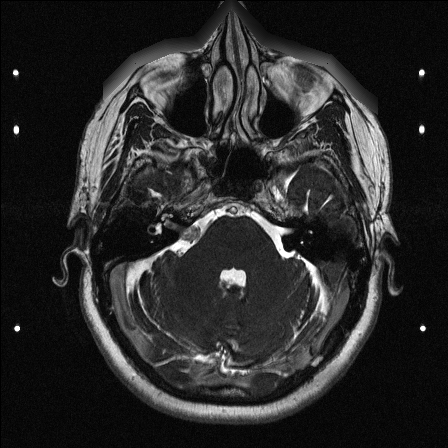
Axial MRI of the head at 1.5 T in a 64-year-old woman, acquired for Gamma Knife radiosurgery planning. The patient's right is on the left of the image.
Thin-slice T2-weighted CISS, slice 33 of 80 (counted upward, 1.5 mm apart).
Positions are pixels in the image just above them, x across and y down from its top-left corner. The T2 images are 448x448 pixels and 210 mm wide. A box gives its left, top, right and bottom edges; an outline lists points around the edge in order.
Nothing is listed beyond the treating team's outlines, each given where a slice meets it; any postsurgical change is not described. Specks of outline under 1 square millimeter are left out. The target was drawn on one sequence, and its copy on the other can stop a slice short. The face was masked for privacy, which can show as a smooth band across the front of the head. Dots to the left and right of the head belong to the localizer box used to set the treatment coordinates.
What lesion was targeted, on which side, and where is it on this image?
On the patient's right side there is a vestibular schwannoma (acoustic neuroma): outline (199,234), (196,238), (191,241), (183,239), (180,237), (179,232), (177,230), (169,228), (165,226), (167,223), (173,223), (185,229), (192,226), (194,226), (198,229). On this slice it is 16 mm along its longest axis and 7.4 mm across. Compared with the bright fluid it appears gray.
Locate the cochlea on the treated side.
The right cochlea: box (x1=161 y1=214 x2=173 y2=221).
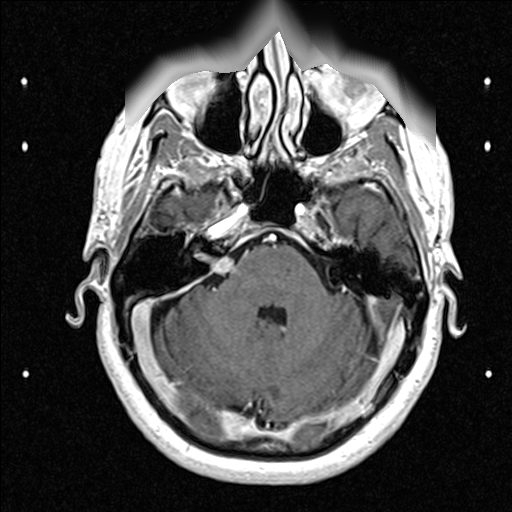
The matching post-gadolinium T1-weighted slice (34 of 120).
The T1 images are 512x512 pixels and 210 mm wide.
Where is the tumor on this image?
Tumor: outline (233,266), (230,271), (224,274), (215,272), (211,269), (210,263), (208,261), (199,259), (194,257), (196,253), (203,253), (217,260), (220,260), (225,257), (228,257), (232,261). On this slice it is 16 mm along its longest axis and 7.3 mm across. The lesion enhances.
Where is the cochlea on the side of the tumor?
The right cochlea: 2 parts, box (x1=190 y1=243 x2=199 y2=251); box (x1=200 y1=243 x2=203 y2=247).
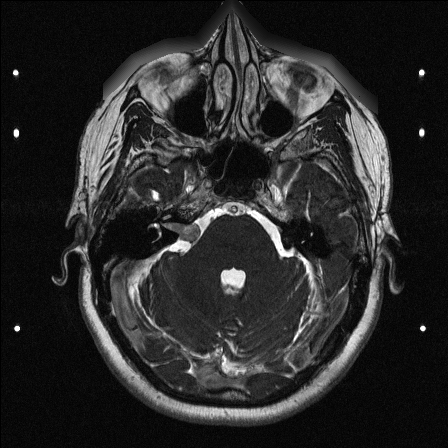
Next slice up, thin-slice T2-weighted CISS (34 of 80).
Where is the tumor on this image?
Tumor: outline (199,236), (196,240), (193,241), (184,240), (178,233), (167,228), (166,226), (166,224), (179,224), (188,226), (195,225), (200,230). On this slice it is 16 mm along its longest axis and 8.6 mm across.
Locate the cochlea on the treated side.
The right cochlea: box (x1=163 y1=215 x2=171 y2=220).
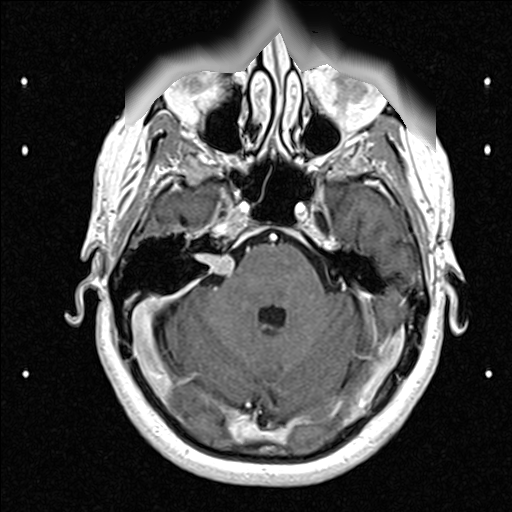
The matching post-gadolinium T1-weighted slice (35 of 120).
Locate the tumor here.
Tumor: outline (234,268), (233,270), (227,274), (215,273), (209,265), (197,259), (195,257), (195,255), (210,255), (220,257), (226,255), (228,255), (234,262). On this slice it is 17 mm along its longest axis and 8.6 mm across. It enhances strongly and fairly evenly.
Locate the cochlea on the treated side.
The right cochlea: box (x1=192 y1=244 x2=201 y2=250).
Right vestibular schwannoma (acoustic neuroma), 17 x 8.6 mm at its widest on T1, 9 mm craniocaudally; volume 0.43 cm³.
The shortest distance from the tumor to the cochlea, over all slices, is 1.6 mm.